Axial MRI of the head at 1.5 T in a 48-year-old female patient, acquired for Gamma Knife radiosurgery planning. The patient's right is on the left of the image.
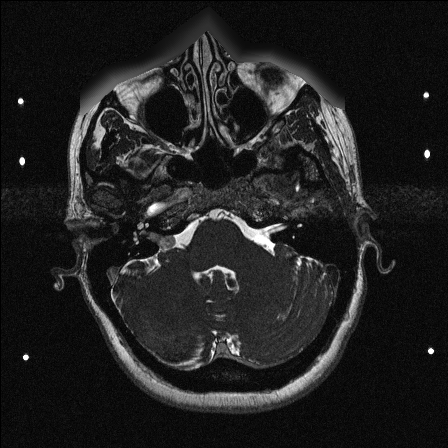
Slice 31 of 80, high-resolution T2-weighted (CISS) (1 mm spacing, numbered from below).
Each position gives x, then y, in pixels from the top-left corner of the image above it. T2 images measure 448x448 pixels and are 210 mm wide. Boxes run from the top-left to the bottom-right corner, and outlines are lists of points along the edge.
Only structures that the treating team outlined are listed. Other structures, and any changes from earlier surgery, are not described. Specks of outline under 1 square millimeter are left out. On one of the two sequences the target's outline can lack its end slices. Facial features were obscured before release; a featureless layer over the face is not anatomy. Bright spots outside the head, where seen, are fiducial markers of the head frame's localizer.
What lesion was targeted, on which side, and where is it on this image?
Right vestibular schwannoma (acoustic neuroma): box {"x1": 147, "y1": 232, "x2": 176, "y2": 250}. On this slice it is 14 mm along its longest axis and 8.1 mm across. Compared with the bright fluid it appears gray.
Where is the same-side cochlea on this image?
Right cochlea: 2 parts, box {"x1": 137, "y1": 222, "x2": 144, "y2": 230}; box {"x1": 145, "y1": 223, "x2": 149, "y2": 228}.
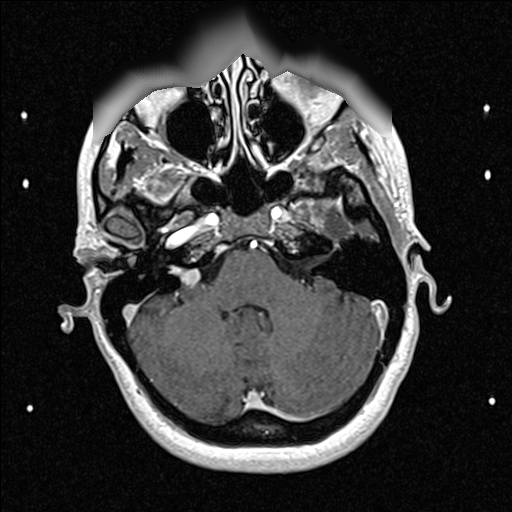
Nearly the same level, contrast-enhanced T1-weighted, slice 37/160.
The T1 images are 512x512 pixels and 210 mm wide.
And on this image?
Tumor: box {"x1": 169, "y1": 265, "x2": 201, "y2": 286}. On this slice it is 13 mm along its longest axis and 8 mm across. It enhances strongly and fairly evenly.
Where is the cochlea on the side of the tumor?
Right cochlea: 2 parts, box {"x1": 156, "y1": 256, "x2": 163, "y2": 264}; box {"x1": 165, "y1": 255, "x2": 170, "y2": 261}.
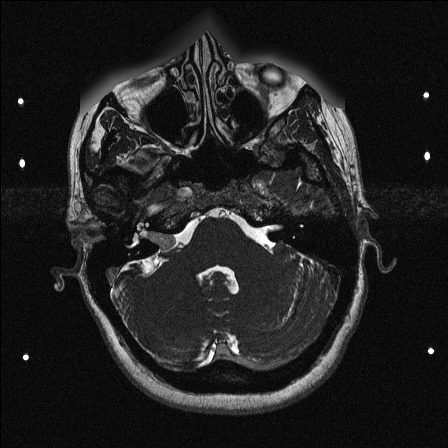
High-resolution T2-weighted (CISS), one slice higher (32/80).
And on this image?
Tumor: box {"x1": 145, "y1": 231, "x2": 176, "y2": 252}. On this slice it is 15 mm along its longest axis and 9.3 mm across. Its signal is lower than that of CSF on this sequence.
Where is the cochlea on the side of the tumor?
Right cochlea: 2 parts, box {"x1": 137, "y1": 222, "x2": 144, "y2": 231}; box {"x1": 145, "y1": 223, "x2": 149, "y2": 227}.
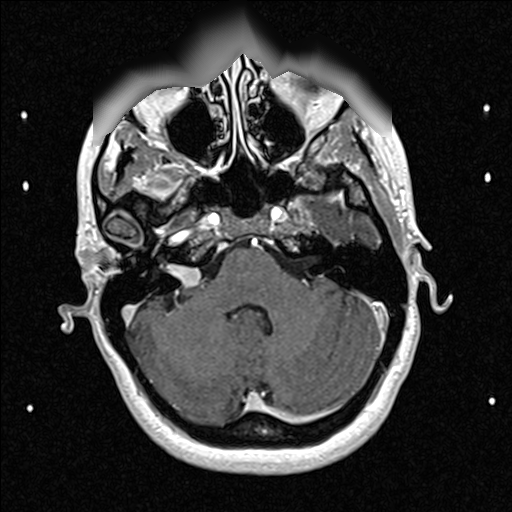
Nearly the same level, contrast-enhanced T1-weighted, slice 38/160.
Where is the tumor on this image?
Tumor: box {"x1": 166, "y1": 264, "x2": 201, "y2": 287}. On this slice it is 15 mm along its longest axis and 9.1 mm across. The lesion enhances fairly homogeneously.
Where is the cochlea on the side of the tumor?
Right cochlea: 2 parts, box {"x1": 156, "y1": 254, "x2": 164, "y2": 264}; box {"x1": 165, "y1": 255, "x2": 170, "y2": 260}.
Right vestibular schwannoma (acoustic neuroma), 15 x 9.1 mm at its widest on T1, 9 mm craniocaudally; volume 0.45 cm³.
At their closest over all slices, the outlines of the tumor and the cochlea are 1.7 mm apart.